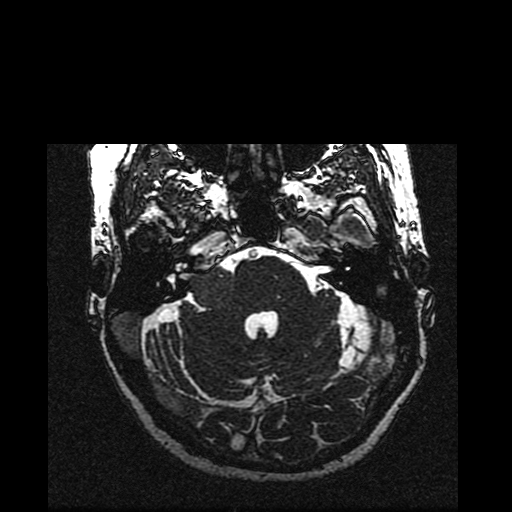
Routine MRI of the internal auditory meatuses and cerebellopontine angles, axial plane, 1.5 T, woman. The patient's left is on the viewer's right. The plane is angled, so extents across slices are measured along the stack.
FIESTA, slice 62 of 116 (counted upward, 0.4 mm apart).
FINDINGS:
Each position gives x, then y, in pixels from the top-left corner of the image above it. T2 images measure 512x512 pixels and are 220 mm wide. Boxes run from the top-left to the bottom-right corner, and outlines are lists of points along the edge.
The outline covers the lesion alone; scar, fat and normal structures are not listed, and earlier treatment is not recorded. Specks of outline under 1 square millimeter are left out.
Vestibular schwannoma on the right, box {"left": 189, "top": 269, "right": 232, "bottom": 306}. It measures 19 x 15 mm on this slice (longest diameter and the width at right angles to it). It is darker than the cerebrospinal fluid.
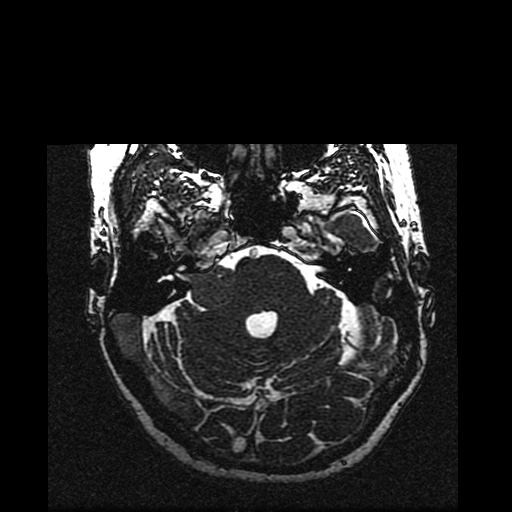
1.2 mm higher: slice 65/116.
The tumor on this image: box {"left": 190, "top": 266, "right": 238, "bottom": 309}. It measures 22 x 18 mm on this slice (longest diameter and the width at right angles to it). Compared with the bright fluid it appears gray.
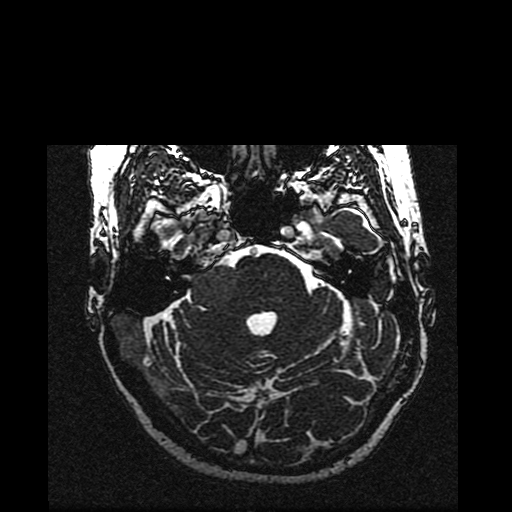
1.2 mm higher: slice 68/116.
The tumor on this image: box {"left": 191, "top": 258, "right": 237, "bottom": 306}. It measures 24 x 20 mm on this slice (longest diameter and the width at right angles to it).
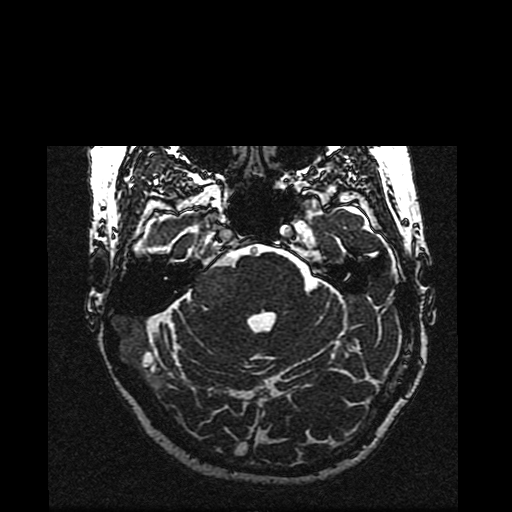
1.2 mm higher: slice 71/116.
The tumor on this image: box {"left": 192, "top": 257, "right": 239, "bottom": 306}. It measures 24 x 19 mm on this slice (longest diameter and the width at right angles to it).
IMPRESSION:
These levels pass through the middle part of a right vestibular schwannoma that spans 22 mm from bottom to top.